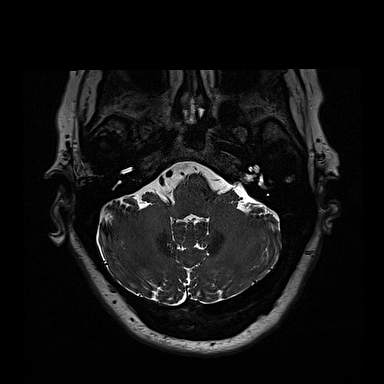
Routine clinical MRI of the inner ear region (axial, 3 T), female patient; right side of the patient on the left.
High-resolution T2-weighted (SPACE), slice 29 of 64 (counted upward, 0.5 mm apart).
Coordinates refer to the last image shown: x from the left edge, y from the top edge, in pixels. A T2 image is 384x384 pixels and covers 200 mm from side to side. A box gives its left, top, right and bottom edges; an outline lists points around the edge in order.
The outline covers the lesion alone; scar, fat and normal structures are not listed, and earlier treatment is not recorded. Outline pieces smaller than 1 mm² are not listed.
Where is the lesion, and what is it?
Left vestibular schwannoma: box left=240, top=174, right=249, bottom=184. Longest in-plane diameter 6.6 mm, perpendicular width 4 mm. The tumor's outline begins on this slice and continues upward.
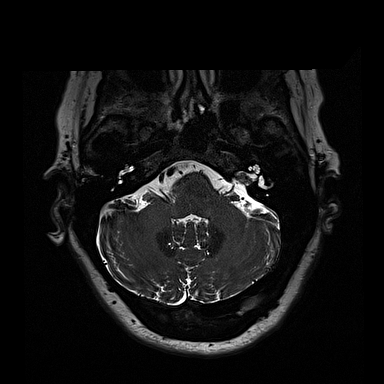
Slice 31 of 64, 1 mm higher.
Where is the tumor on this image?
The tumor on this image: outline [236, 177], [237, 181], [239, 183], [241, 183], [242, 185], [247, 185], [248, 183], [252, 182], [251, 177], [249, 177], [249, 175], [246, 175], [245, 173], [240, 173]. Longest in-plane diameter 8.6 mm, perpendicular width 6.4 mm. It is darker than the cerebrospinal fluid.
These levels pass through the lower part of the tumor, which is 7 mm tall in all.